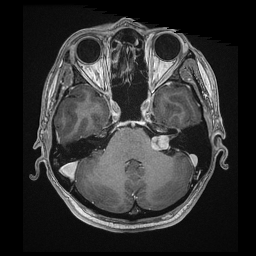
Axial 1.5 T MRI through the temporal bones and posterior fossa of a female patient; standard radiological display.
Post-gadolinium T1-weighted image, slice 39/116 from the bottom; slice spacing 1.5 mm.
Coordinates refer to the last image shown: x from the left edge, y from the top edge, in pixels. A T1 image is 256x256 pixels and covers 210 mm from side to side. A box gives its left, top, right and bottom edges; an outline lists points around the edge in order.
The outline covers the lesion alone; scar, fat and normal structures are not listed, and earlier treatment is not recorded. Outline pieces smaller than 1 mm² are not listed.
Vestibular schwannoma on the left, outline [169, 135], [154, 136], [151, 141], [152, 148], [154, 150], [166, 150], [166, 149], [168, 149], [169, 141], [171, 139]. On this slice it is 18 mm along its longest axis and 15 mm across. It is bright after contrast.
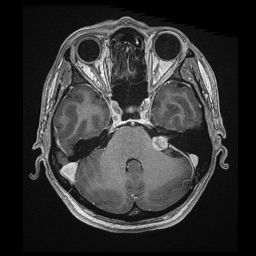
1.5 mm higher: slice 40/116.
Schwannoma, outline [152, 138], [152, 146], [153, 146], [154, 150], [164, 151], [168, 148], [168, 141], [171, 139], [171, 137], [169, 137], [169, 136], [157, 136], [157, 137]. On this slice it is 17 mm along its longest axis and 15 mm across.
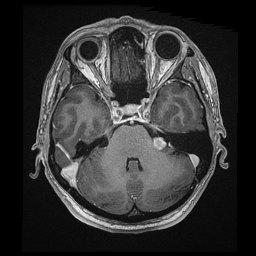
1.5 mm higher: slice 41/116.
Schwannoma, outline [154, 137], [153, 138], [153, 149], [156, 151], [163, 150], [163, 148], [165, 148], [165, 146], [167, 144], [167, 142], [165, 142], [165, 139], [163, 137]. On this slice it is 13 mm along its longest axis and 13 mm across. The lesion enhances.
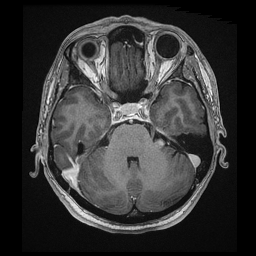
1.5 mm higher: slice 42/116.
Schwannoma, outline [159, 139], [157, 141], [157, 145], [160, 147], [165, 147], [164, 139]. On this slice it is 8.1 mm along its longest axis and 7.4 mm across. The tumor's outline ends on this slice.
The tumor is at its widest on slice 39: 18 x 15 mm. Over all slices it is 10 mm tall, with a volume of 1.2 cm³.